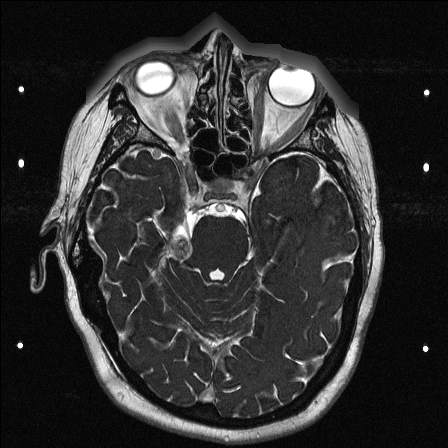
Axial MRI of the head at 1.5 T in a 62-year-old female patient, acquired for Gamma Knife radiosurgery planning. The patient's right is on the left of the image.
High-resolution T2-weighted (CISS), slice 37 of 80 (counted upward, 1.5 mm apart).
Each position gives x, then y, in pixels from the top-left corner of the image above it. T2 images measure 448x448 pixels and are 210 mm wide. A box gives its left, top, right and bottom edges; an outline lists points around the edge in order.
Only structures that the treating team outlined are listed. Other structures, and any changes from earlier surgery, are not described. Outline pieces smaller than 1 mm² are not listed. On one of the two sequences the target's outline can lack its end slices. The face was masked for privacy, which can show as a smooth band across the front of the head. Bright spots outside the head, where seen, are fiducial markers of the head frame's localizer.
There is a right-sided vestibular schwannoma (acoustic neuroma), box (x1=167 y1=236 x2=193 y2=261). Longest in-plane diameter 12 mm, perpendicular width 12 mm. It is darker than the cerebrospinal fluid.
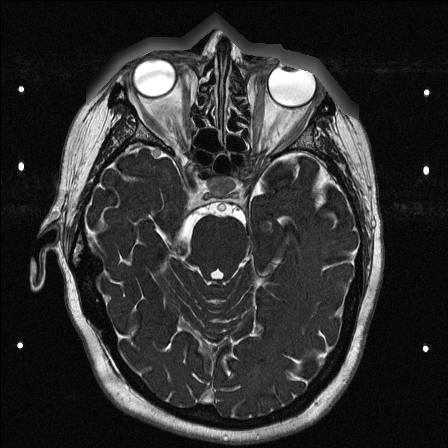
Next slice up, high-resolution T2-weighted (CISS) (38 of 80).
The tumor on this image: box (x1=169 y1=238 x2=191 y2=260). Longest in-plane diameter 11 mm, perpendicular width 10 mm. It is darker than the cerebrospinal fluid.
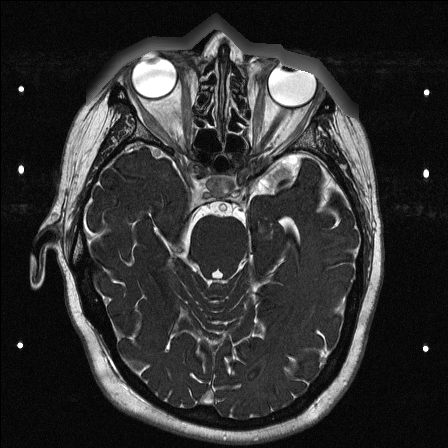
Next slice up, high-resolution T2-weighted (CISS) (39 of 80).
The tumor on this image: box (x1=174 y1=239 x2=188 y2=256). Longest in-plane diameter 8.3 mm, perpendicular width 6.6 mm.
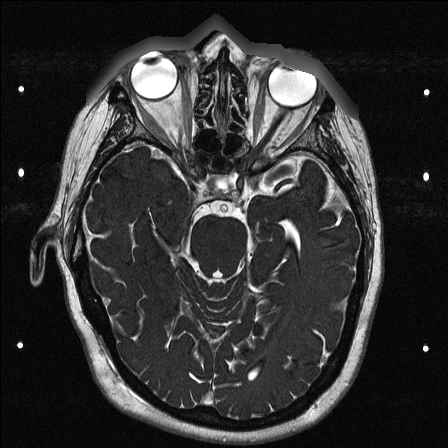
Next slice up, high-resolution T2-weighted (CISS) (40 of 80).
The tumor on this image: box (x1=179 y1=246 x2=186 y2=253). Longest in-plane diameter 3.5 mm, perpendicular width 3.4 mm.
These levels pass through the upper part of the tumor, which is 22 mm tall in all.